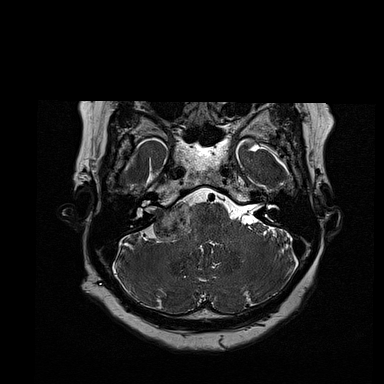
Routine clinical MRI of the inner ear region (axial, 3 T), female patient; right side of the patient on the left.
High-resolution T2-weighted (SPACE), slice 23 of 60 (counted upward, 0.5 mm apart).
FINDINGS:
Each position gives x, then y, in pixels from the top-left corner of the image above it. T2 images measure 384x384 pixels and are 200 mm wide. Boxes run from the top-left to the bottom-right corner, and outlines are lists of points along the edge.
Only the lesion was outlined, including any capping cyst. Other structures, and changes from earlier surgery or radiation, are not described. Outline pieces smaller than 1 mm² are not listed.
Vestibular schwannoma on the right, box (x1=151 y1=202 x2=192 y2=242). It measures 24 x 23 mm on this slice (longest diameter and the width at right angles to it). Compared with the bright fluid it appears gray.
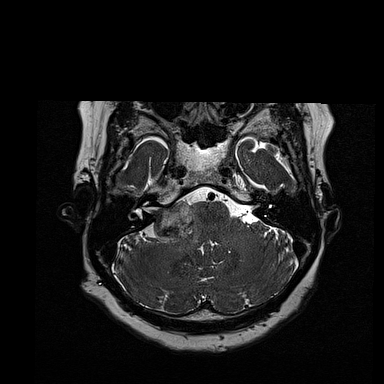
1 mm higher: slice 25/60.
The tumor on this image: box (x1=153 y1=200 x2=194 y2=240). It measures 24 x 23 mm on this slice (longest diameter and the width at right angles to it).
Summary:
These levels pass through the lower part of the tumor, which is 22 mm tall in all.